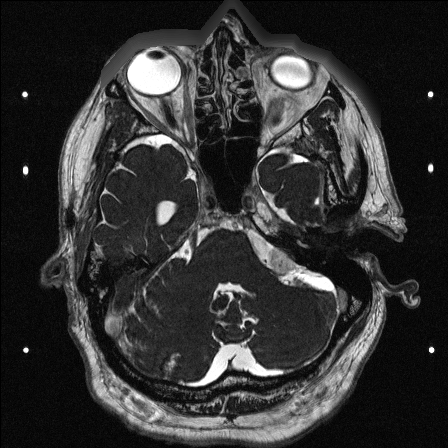
77-year-old male patient. Axial 1.5 T MRI through the skull base and posterior fossa, done to plan Gamma Knife treatment; right side of the patient on the left.
Slice 38 of 80, thin-slice T2-weighted CISS (1.5 mm spacing, numbered from below).
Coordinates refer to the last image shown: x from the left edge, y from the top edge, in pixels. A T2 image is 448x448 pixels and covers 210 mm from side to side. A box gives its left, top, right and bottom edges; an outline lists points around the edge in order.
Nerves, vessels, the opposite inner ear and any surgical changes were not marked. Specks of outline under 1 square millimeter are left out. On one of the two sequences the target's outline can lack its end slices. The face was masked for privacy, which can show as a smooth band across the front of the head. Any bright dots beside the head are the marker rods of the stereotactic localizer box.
On the patient's left side there is a vestibular schwannoma: box left=270, top=247, right=296, bottom=274. Longest in-plane diameter 14 mm, perpendicular width 10 mm. Its signal is lower than that of CSF on this sequence.
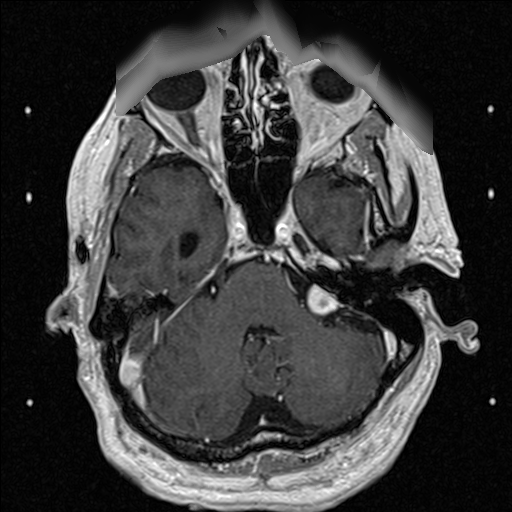
Contrast-enhanced T1-weighted image at about the same level (slice 40 of 120).
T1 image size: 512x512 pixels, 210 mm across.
Tumor: box left=308, top=285, right=338, bottom=315. Longest in-plane diameter 13 mm, perpendicular width 10 mm. The lesion enhances.
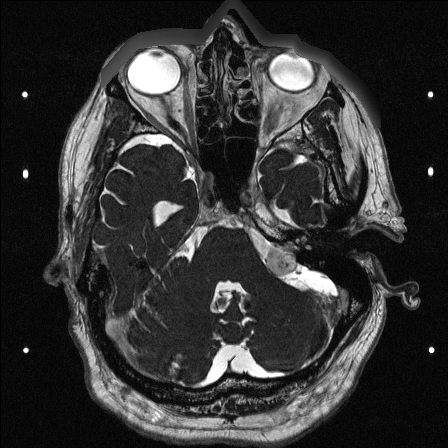
Thin-slice T2-weighted CISS, one slice higher (39/80).
Tumor: box left=267, top=246, right=298, bottom=275. Longest in-plane diameter 15 mm, perpendicular width 15 mm.
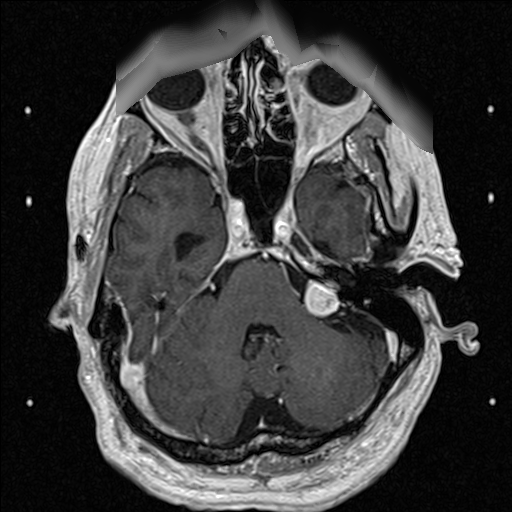
Contrast-enhanced T1-weighted image at about the same level (slice 41 of 120).
Tumor: box left=305, top=283, right=340, bottom=316. Longest in-plane diameter 15 mm, perpendicular width 14 mm. It enhances and is brighter than brain.
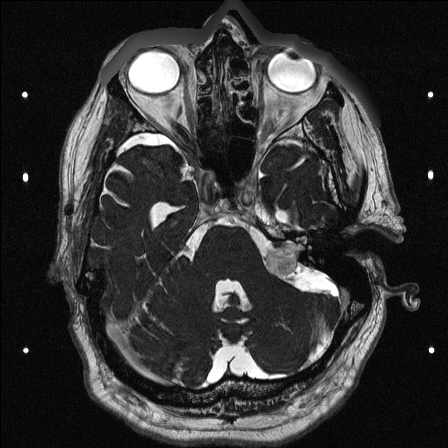
Thin-slice T2-weighted CISS, one slice higher (40/80).
Tumor: box left=266, top=242, right=299, bottom=277. Longest in-plane diameter 17 mm, perpendicular width 17 mm.
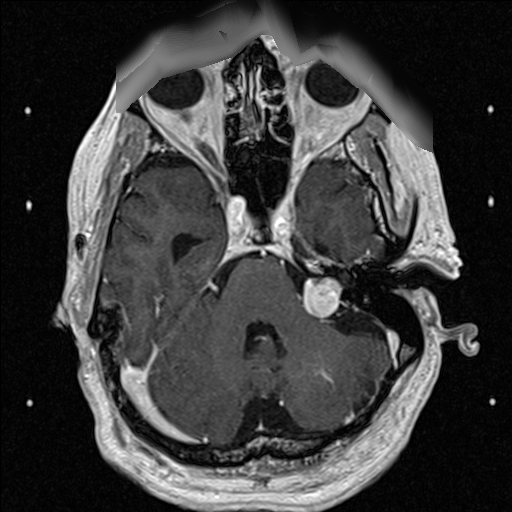
Contrast-enhanced T1-weighted image at about the same level (slice 42 of 120).
Tumor: box left=304, top=278, right=342, bottom=318. Longest in-plane diameter 17 mm, perpendicular width 17 mm.
These levels pass through the lower part of the tumor, which is 15 mm tall in all.